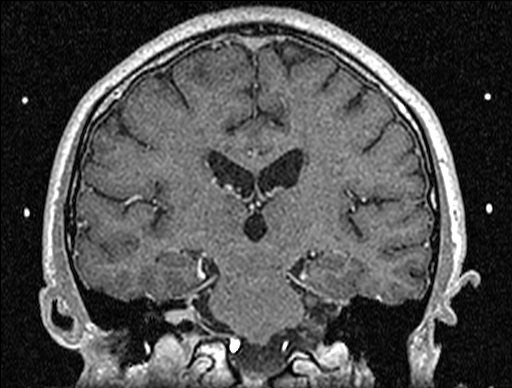
Stereotactic planning MRI (1.5 T), 62-year-old man, reformatted in the coronal plane from axial slices. Superior is up; the patient's left is on the viewer's right.
Contrast-enhanced T1-weighted 3D gradient-echo, coronal plane.
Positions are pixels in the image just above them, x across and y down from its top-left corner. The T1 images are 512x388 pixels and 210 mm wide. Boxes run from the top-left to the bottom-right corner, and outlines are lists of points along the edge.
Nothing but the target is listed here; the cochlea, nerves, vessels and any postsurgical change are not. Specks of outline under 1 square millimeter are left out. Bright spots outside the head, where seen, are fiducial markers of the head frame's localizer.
Vestibular schwannoma on the right, box left=165, top=306, right=200, bottom=323. It measures 14 mm from side to side and 7 mm from top to bottom in this plane. It is bright after contrast.
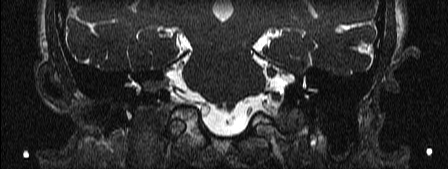
The same plane, CISS.
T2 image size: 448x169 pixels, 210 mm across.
The tumor on this image: box left=144, top=78, right=175, bottom=92. It measures 15 mm from side to side and 6.6 mm from top to bottom in this plane. Compared with the bright fluid it appears gray.
Overall extent on T1: 16 mm transverse, 7.8 mm anteroposterior, 7 mm craniocaudal. Volume 0.34 cm³.